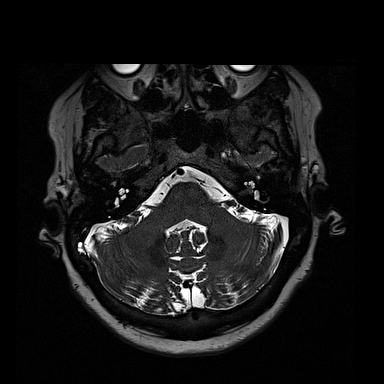
Axial 3 T MRI through the temporal bones and posterior fossa of a female patient; standard radiological display.
Slice 26 of 60, heavily T2-weighted (0.5 mm spacing, numbered from below).
FINDINGS:
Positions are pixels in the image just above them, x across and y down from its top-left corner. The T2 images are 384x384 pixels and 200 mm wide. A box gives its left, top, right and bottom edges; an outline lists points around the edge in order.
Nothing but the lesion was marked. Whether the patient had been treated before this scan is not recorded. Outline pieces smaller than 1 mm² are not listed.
On the patient's left side there is an acoustic neuroma (vestibular schwannoma): box {"x1": 239, "y1": 188, "x2": 253, "y2": 196}. Longest in-plane diameter 7.8 mm, perpendicular width 4.3 mm.
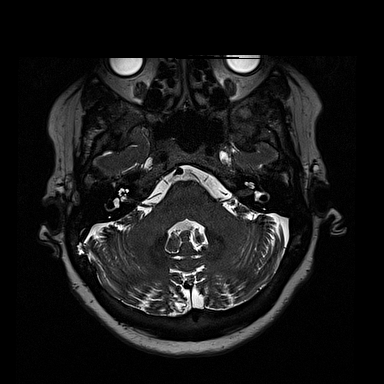
1 mm higher: slice 28/60.
Schwannoma, box {"x1": 238, "y1": 188, "x2": 254, "y2": 196}. Longest in-plane diameter 8.6 mm, perpendicular width 4.2 mm. It is darker than the cerebrospinal fluid.
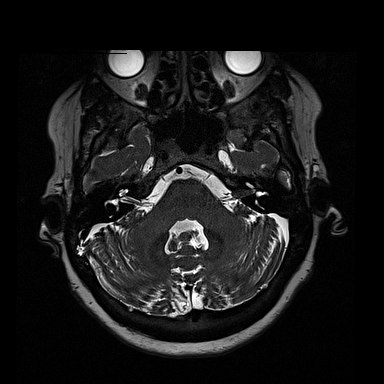
1 mm higher: slice 30/60.
Schwannoma, outline (256 189), (253 188), (253 189), (247 189), (247 190), (233 191), (232 196), (234 197), (234 199), (239 200), (239 199), (245 198), (251 194), (256 193). Longest in-plane diameter 13 mm, perpendicular width 5.3 mm.
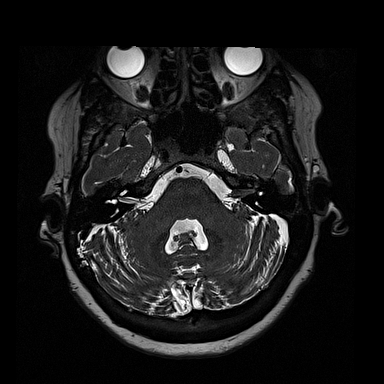
1 mm higher: slice 32/60.
Schwannoma, outline (228 196), (230 198), (243 198), (245 196), (248 196), (250 194), (255 193), (256 190), (255 189), (233 190), (232 193), (230 193). Longest in-plane diameter 15 mm, perpendicular width 5.1 mm. Compared with the bright fluid it appears gray.
IMPRESSION:
The tumor is at its widest on slice 32: 15 x 5.1 mm. Over all slices it is 6 mm tall, with a volume of 0.17 cm³.